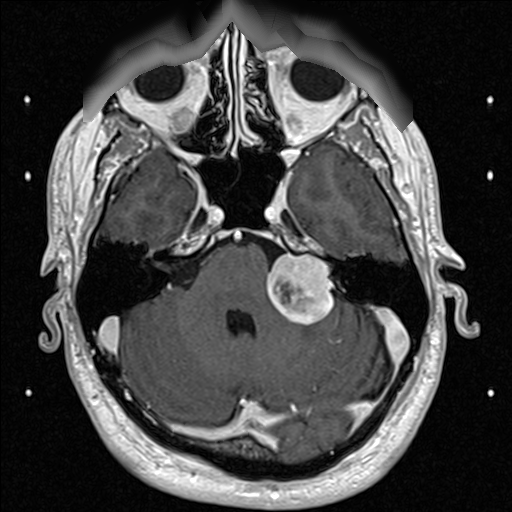
MRI through the posterior fossa, axial plane, 1.5 T. 51-year-old male patient; planning study for stereotactic radiosurgery. Anterior is up and the patient's left is on the viewer's right.
T1-weighted with contrast image, slice 39/120 from the bottom; slice spacing 1.5 mm.
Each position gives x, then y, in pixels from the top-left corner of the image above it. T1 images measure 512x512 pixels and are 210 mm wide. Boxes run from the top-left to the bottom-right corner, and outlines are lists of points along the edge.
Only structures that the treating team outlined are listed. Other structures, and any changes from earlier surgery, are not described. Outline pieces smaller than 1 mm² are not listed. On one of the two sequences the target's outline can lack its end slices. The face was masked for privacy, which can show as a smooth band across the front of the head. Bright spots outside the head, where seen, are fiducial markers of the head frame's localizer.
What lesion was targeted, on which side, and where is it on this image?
There is a left-sided vestibular schwannoma, box [267, 254, 334, 325]. On this slice it is 31 mm along its longest axis and 28 mm across. Enhancement is heterogeneous, with some poorly enhancing parts.
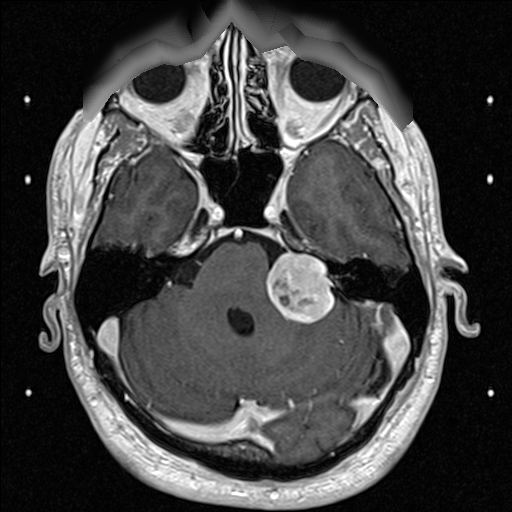
Slice 40 of 120, T1-weighted with contrast.
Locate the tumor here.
Tumor: box [266, 253, 335, 324]. On this slice it is 31 mm along its longest axis and 27 mm across. It is bright after contrast.
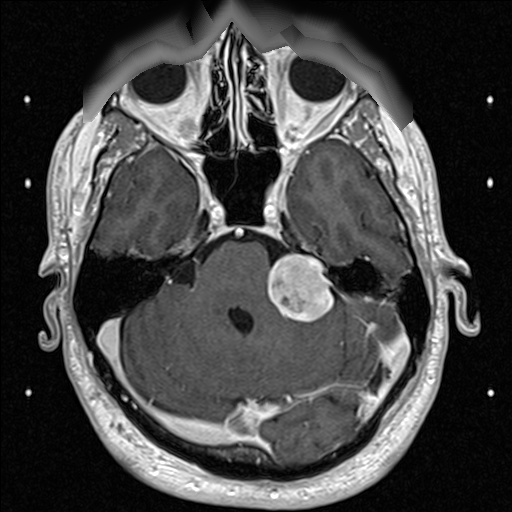
Slice 41 of 120, T1-weighted with contrast.
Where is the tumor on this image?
Tumor: box [268, 254, 334, 322]. On this slice it is 30 mm along its longest axis and 26 mm across. The lesion enhances.
The tumor is at its widest on T1 slice 39: 31 x 28 mm. Over all slices it is 26 mm tall, with a volume of 9.7 cm³.